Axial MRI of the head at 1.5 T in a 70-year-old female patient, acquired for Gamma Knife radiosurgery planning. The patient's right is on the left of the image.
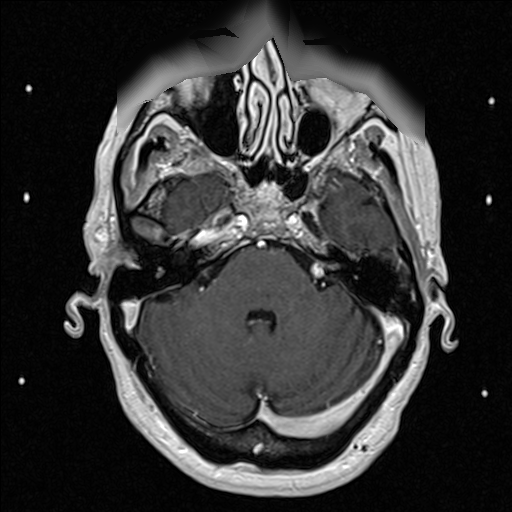
Slice 47 of 120, post-gadolinium T1-weighted (1.5 mm spacing, numbered from below).
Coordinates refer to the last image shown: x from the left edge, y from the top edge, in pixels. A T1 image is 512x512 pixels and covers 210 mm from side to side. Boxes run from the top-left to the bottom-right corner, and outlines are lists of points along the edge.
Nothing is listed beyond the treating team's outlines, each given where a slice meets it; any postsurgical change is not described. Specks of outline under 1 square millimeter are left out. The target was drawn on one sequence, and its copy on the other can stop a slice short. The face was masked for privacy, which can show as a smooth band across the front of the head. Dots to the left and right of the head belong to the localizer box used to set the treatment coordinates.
On the patient's left side there is an acoustic neuroma (vestibular schwannoma): box [311, 262, 324, 278]. It measures 6.6 x 5.6 mm on this slice (longest diameter and the width at right angles to it). The enhancement is patchy, and part of the lesion stays darker.
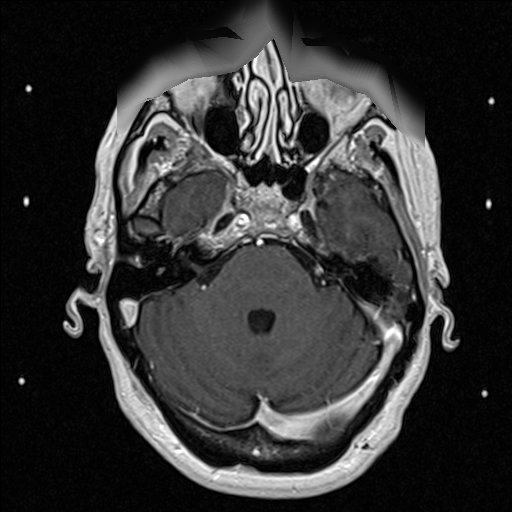
Slice 48 of 120, post-gadolinium T1-weighted.
The tumor on this image: box [316, 265, 323, 274]. It measures 3.4 x 3.1 mm on this slice (longest diameter and the width at right angles to it). The lesion enhances. This slice clips the upper edge of the tumor.
These levels pass through the upper part of a left acoustic neuroma (vestibular schwannoma) that spans 9 mm from bottom to top.